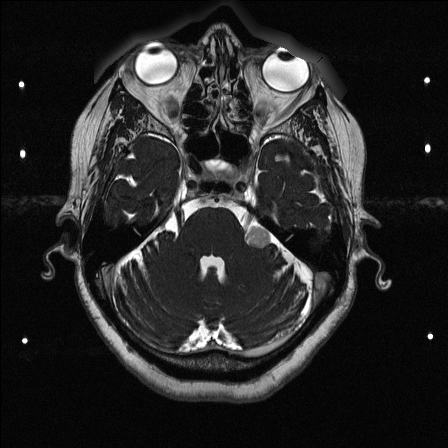
Axial MRI of the head at 1.5 T in a 71-year-old woman, acquired for Gamma Knife radiosurgery planning. The patient's right is on the left of the image.
Thin-slice T2-weighted CISS, slice 42 of 80 (counted upward, 1.5 mm apart).
FINDINGS:
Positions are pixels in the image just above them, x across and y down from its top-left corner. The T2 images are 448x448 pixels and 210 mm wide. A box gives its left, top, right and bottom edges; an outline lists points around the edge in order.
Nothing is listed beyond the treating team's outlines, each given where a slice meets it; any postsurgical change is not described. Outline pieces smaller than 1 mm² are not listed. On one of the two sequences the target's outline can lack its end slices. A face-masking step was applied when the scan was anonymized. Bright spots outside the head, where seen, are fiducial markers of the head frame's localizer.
There is a left-sided acoustic neuroma (vestibular schwannoma), box [247, 227, 269, 248]. It measures 10 x 10 mm on this slice (longest diameter and the width at right angles to it). Compared with the bright fluid it appears gray.
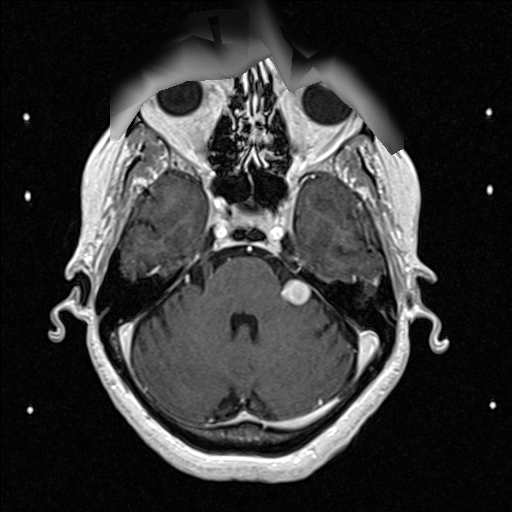
The matching contrast-enhanced T1-weighted slice (43 of 120).
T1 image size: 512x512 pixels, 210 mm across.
Schwannoma, box [283, 280, 310, 304]. It measures 11 x 10 mm on this slice (longest diameter and the width at right angles to it). The lesion enhances fairly homogeneously.
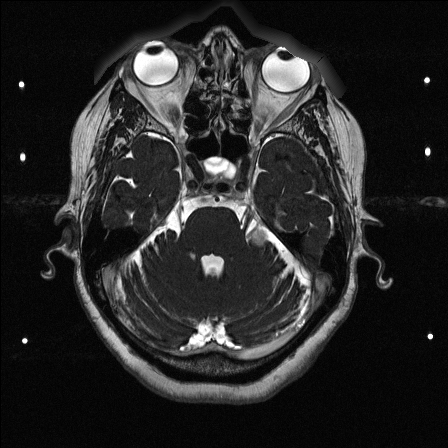
Next slice up, thin-slice T2-weighted CISS (43 of 80).
Schwannoma, box [252, 230, 266, 246]. It measures 7.5 x 7 mm on this slice (longest diameter and the width at right angles to it).
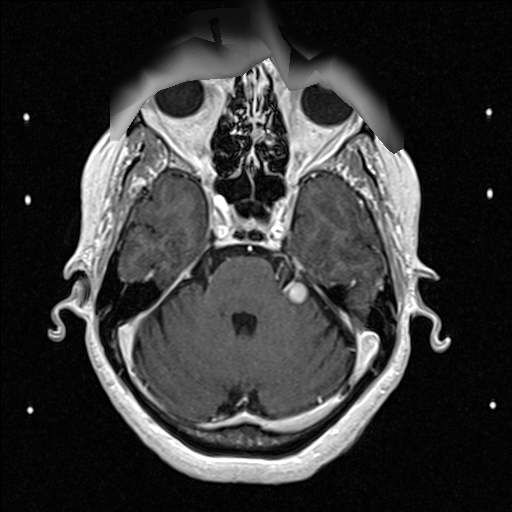
The matching contrast-enhanced T1-weighted slice (44 of 120).
Schwannoma, box [289, 283, 306, 302]. It measures 8.1 x 7.3 mm on this slice (longest diameter and the width at right angles to it).
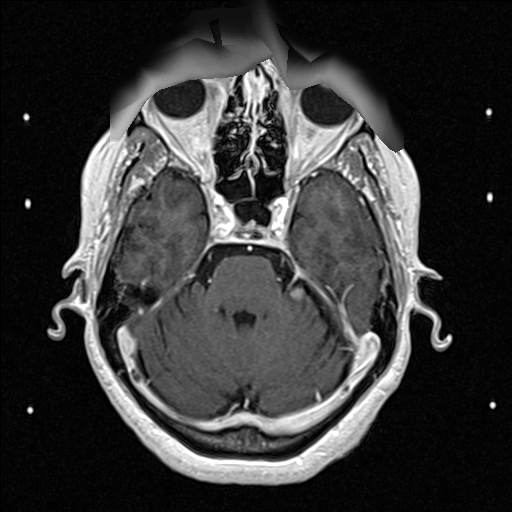
Next slice up, contrast-enhanced T1-weighted (45 of 120).
Schwannoma, box [291, 289, 303, 299]. It measures 5.3 x 4.3 mm on this slice (longest diameter and the width at right angles to it). It is bright after contrast. This slice clips the upper edge of the tumor.
Summary:
These levels pass through the upper part of a left acoustic neuroma (vestibular schwannoma) that spans 12 mm from bottom to top.